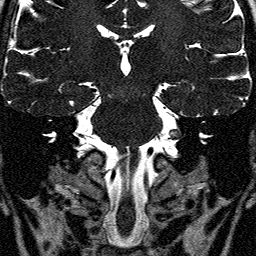
Routine clinical MRI of the inner ear region (coronal, 1 T), female patient; right side of the patient on the left.
Slice 26 of 34, thin-slice T2-weighted (0.7 mm spacing, numbered from anterior to posterior).
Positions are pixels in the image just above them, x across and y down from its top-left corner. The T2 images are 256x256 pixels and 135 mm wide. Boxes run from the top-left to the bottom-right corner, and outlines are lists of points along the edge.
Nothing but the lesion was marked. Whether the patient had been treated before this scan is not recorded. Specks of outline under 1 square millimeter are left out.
Acoustic neuroma (vestibular schwannoma) on the left, outline (169 132), (172 140), (178 140), (183 137), (187 137), (187 136), (182 135), (181 133), (179 133), (178 129), (171 130), (171 132). Longest in-plane diameter 9.8 mm, perpendicular width 6.3 mm. Its signal is lower than that of CSF on this sequence.
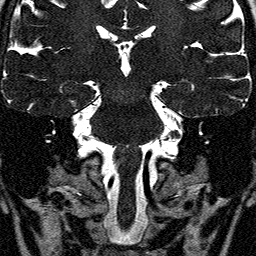
Slice 28 of 34.
The tumor on this image: box {"x1": 170, "y1": 131, "x2": 180, "y2": 137}. Longest in-plane diameter 5.6 mm, perpendicular width 3.8 mm.
These levels pass through the back part of a left acoustic neuroma (vestibular schwannoma) that spans 9.8 mm from front to back.